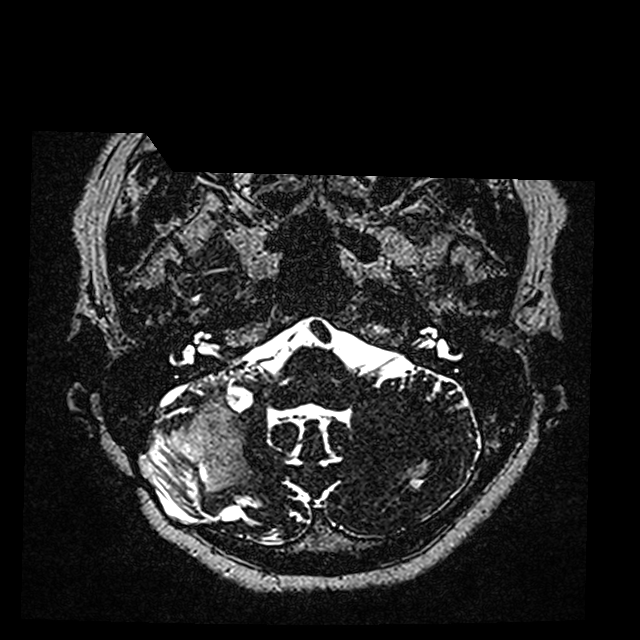
Routine clinical MRI of the inner ear region (axial, 1.5 T), woman; right side of the patient on the left.
T2-weighted 3D SPACE image, slice 38/72 from the bottom; slice spacing 0.6 mm.
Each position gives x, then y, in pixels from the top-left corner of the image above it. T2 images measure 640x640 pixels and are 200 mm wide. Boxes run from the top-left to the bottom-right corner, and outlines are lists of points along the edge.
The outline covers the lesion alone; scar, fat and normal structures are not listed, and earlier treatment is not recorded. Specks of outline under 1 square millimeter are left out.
On the patient's right side there is a vestibular schwannoma: box (x1=218 y1=348 x2=247 y2=359). Longest in-plane diameter 9.2 mm, perpendicular width 3.9 mm.
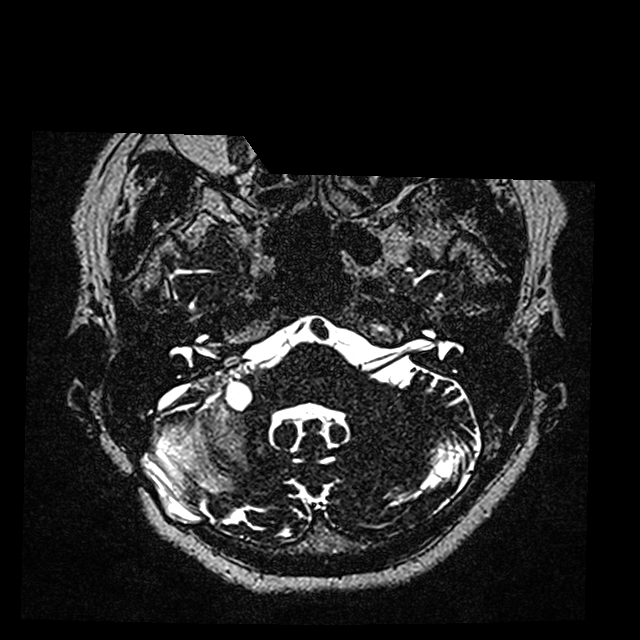
Slice 40 of 72, 1.2 mm higher.
Schwannoma, box (x1=212 y1=347 x2=248 y2=359). Longest in-plane diameter 11 mm, perpendicular width 4 mm.
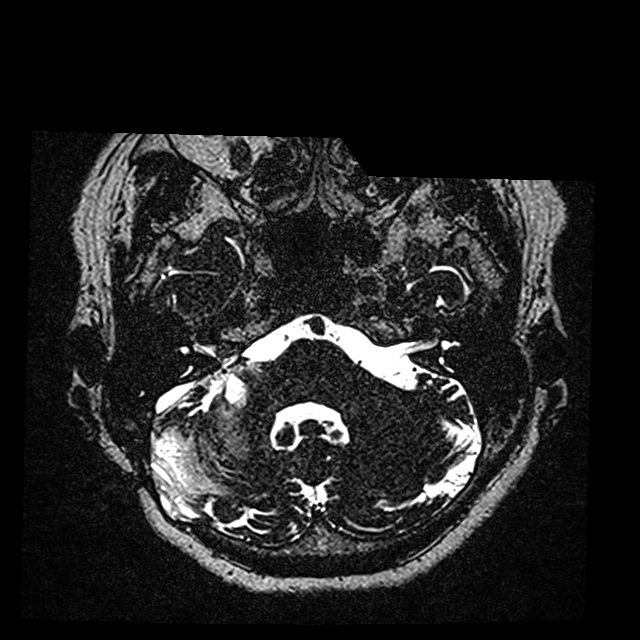
Slice 42 of 72, 1.2 mm higher.
Schwannoma, 2 parts, box (x1=217 y1=344 x2=240 y2=360); box (x1=239 y1=359 x2=246 y2=365).
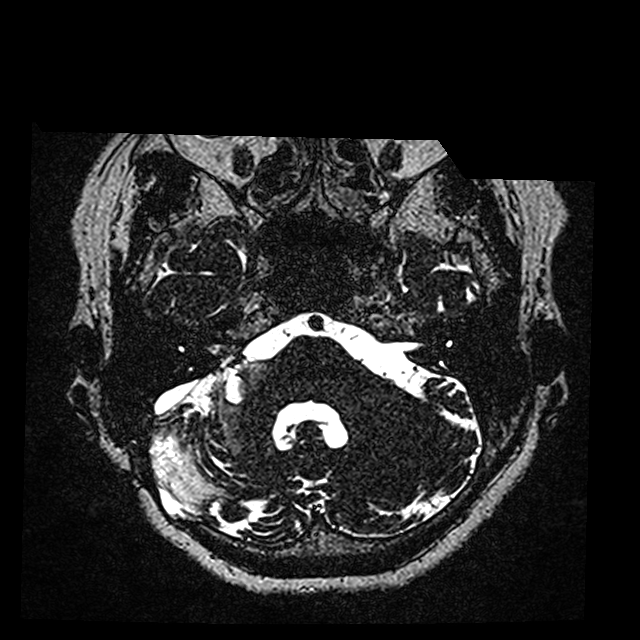
Slice 44 of 72, 1.2 mm higher.
Schwannoma, outline (223,345), (219,353), (219,356), (233,353), (235,355), (235,358), (229,366), (234,367), (236,365), (239,365), (240,362), (243,360), (242,349). Longest in-plane diameter 7.9 mm, perpendicular width 6.9 mm.
These levels pass through the lower part of the tumor, which is 10 mm tall in all.